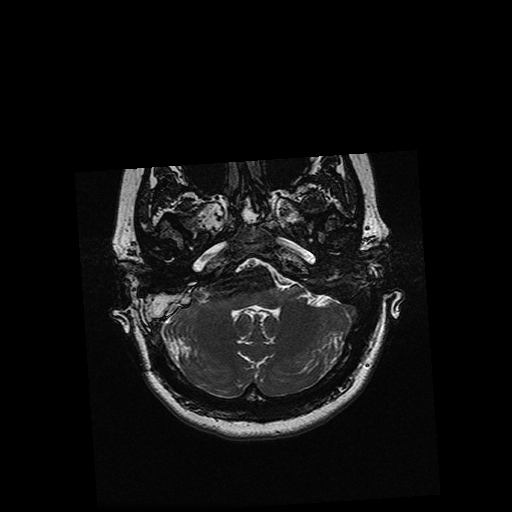
Axial MRI of the internal auditory canals at 1.5 T in a female patient, from routine clinical care. The patient's right is on the left of the image.
FIESTA image, slice 62/164 from the bottom; slice spacing 0.4 mm.
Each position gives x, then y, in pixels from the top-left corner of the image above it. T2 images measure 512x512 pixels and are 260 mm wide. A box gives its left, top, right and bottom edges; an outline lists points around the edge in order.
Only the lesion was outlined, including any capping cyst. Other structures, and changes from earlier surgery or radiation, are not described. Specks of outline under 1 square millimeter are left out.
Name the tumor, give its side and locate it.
There is a right-sided vestibular schwannoma, box x1=216, y1=286, x2=223, y2=290. On this slice it is 3.8 mm along its longest axis and 2.8 mm across. This slice clips the lower edge of the tumor.
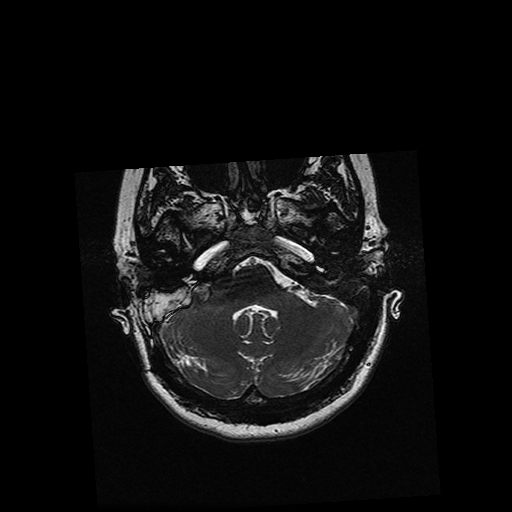
Slice 65 of 164, 1.2 mm higher.
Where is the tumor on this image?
The tumor on this image: box x1=209, y1=276, x2=234, y2=292. On this slice it is 14 mm along its longest axis and 7.7 mm across. Its signal is lower than that of CSF on this sequence.
These levels pass through the lower part of a right vestibular schwannoma that spans 15 mm from bottom to top.